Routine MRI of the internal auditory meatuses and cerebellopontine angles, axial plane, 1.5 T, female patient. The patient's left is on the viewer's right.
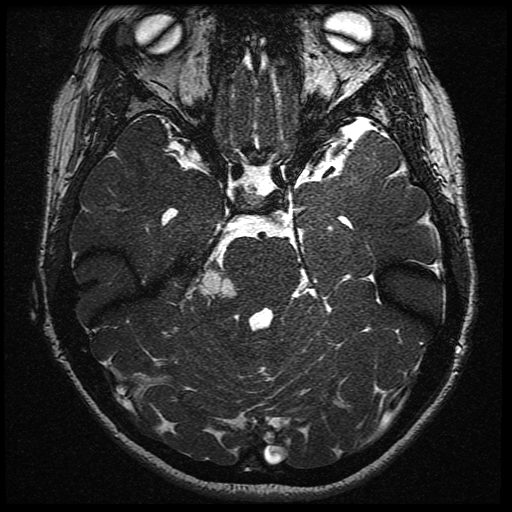
Slice 81 of 96, high-resolution T2-weighted (FIESTA) (0.4 mm spacing, numbered from below).
FINDINGS:
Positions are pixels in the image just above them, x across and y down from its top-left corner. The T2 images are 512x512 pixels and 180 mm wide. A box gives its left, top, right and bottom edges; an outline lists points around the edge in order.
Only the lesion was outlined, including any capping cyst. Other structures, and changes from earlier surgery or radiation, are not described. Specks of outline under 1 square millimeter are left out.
Vestibular schwannoma on the right, box [198, 263, 239, 302]. It measures 16 x 12 mm on this slice (longest diameter and the width at right angles to it). Its signal is lower than that of CSF on this sequence.
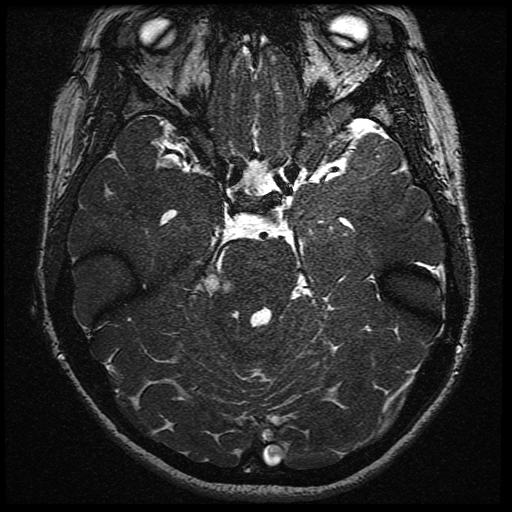
Slice 84 of 96.
Tumor: box [205, 273, 233, 296]. It measures 11 x 7.8 mm on this slice (longest diameter and the width at right angles to it). Compared with the bright fluid it appears gray.
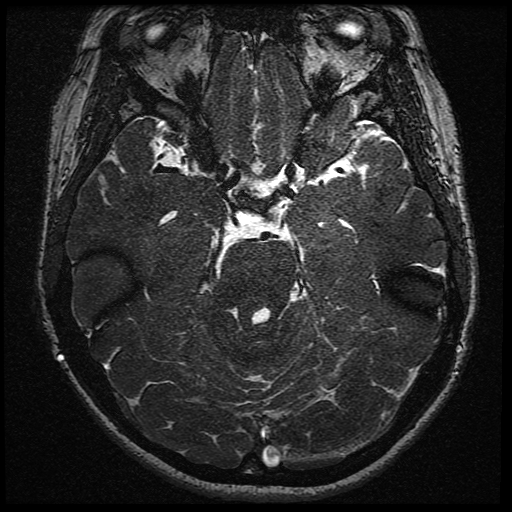
Slice 87 of 96.
Tumor: box [208, 281, 218, 290]. It measures 4.7 x 3.9 mm on this slice (longest diameter and the width at right angles to it). This is the highest slice with a tumor outline.
IMPRESSION:
These levels pass through the upper part of a right vestibular schwannoma that spans 33 mm from bottom to top.